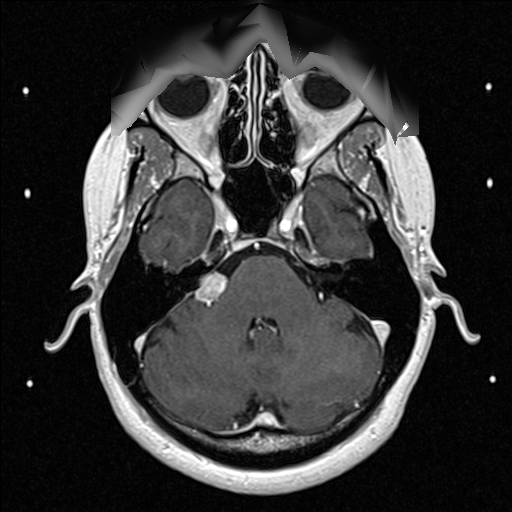
Axial MRI of the head at 1.5 T in a 46-year-old woman, acquired for Gamma Knife radiosurgery planning. The patient's right is on the left of the image.
Contrast-enhanced T1-weighted 3D gradient-echo, slice 42 of 120 (counted upward, 1.5 mm apart).
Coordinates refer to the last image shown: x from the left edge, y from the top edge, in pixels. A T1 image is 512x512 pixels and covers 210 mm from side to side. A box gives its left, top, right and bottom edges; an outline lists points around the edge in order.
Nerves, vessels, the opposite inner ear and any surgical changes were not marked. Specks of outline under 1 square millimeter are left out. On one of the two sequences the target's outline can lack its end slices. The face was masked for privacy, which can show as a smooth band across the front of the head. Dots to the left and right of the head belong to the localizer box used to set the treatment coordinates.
Vestibular schwannoma (acoustic neuroma) on the right, box {"x1": 195, "y1": 272, "x2": 228, "y2": 303}. On this slice it is 15 mm along its longest axis and 10 mm across. Enhancement is strong and mostly uniform.
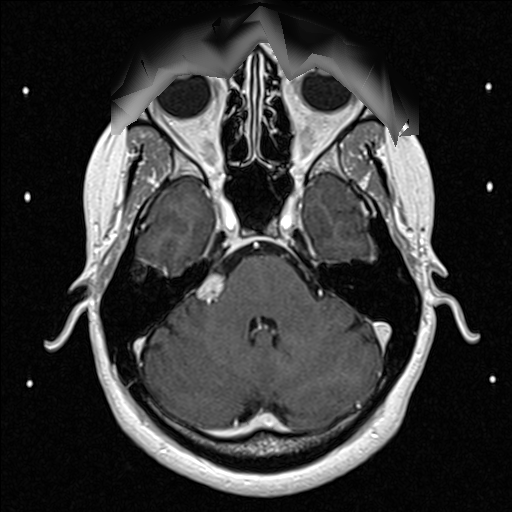
Slice 43 of 120, contrast-enhanced T1-weighted 3D gradient-echo.
The tumor on this image: box {"x1": 196, "y1": 274, "x2": 224, "y2": 300}. On this slice it is 14 mm along its longest axis and 9.2 mm across. It is bright after contrast.
These levels pass through the upper part of the tumor, which is 14 mm tall in all.